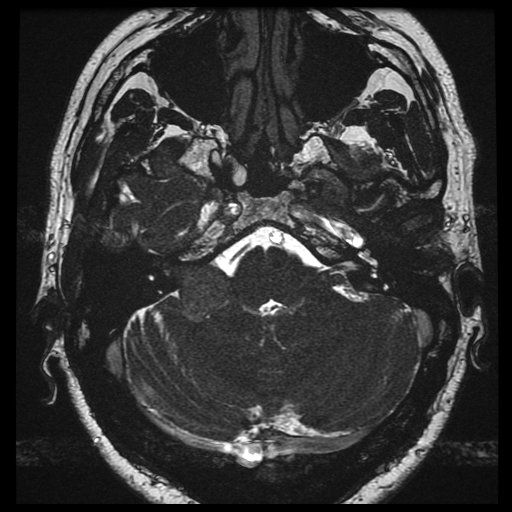
Axial MRI of the internal auditory canals at 1.5 T in a male patient, from routine clinical care. The patient's right is on the left of the image.
FIESTA, slice 33 of 64 (counted upward, 0.5 mm apart).
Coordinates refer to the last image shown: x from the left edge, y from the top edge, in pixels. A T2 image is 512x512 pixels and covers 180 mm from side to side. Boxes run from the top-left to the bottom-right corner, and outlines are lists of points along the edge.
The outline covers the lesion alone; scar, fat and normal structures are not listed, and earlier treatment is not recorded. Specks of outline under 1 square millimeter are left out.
Acoustic neuroma (vestibular schwannoma) on the right, box x1=169, y1=264, x2=235, y2=319. Longest in-plane diameter 25 mm, perpendicular width 20 mm. It is darker than the cerebrospinal fluid.
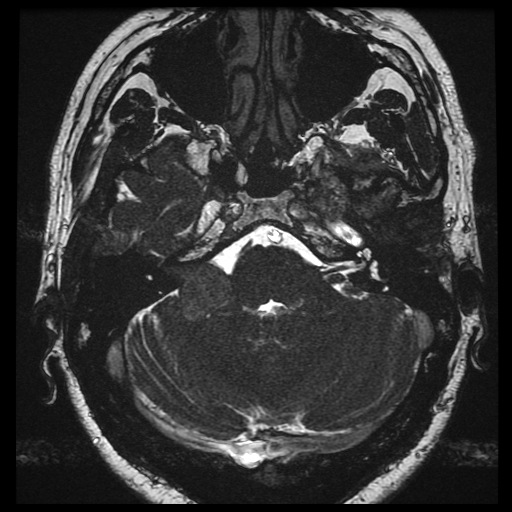
1 mm higher: slice 35/64.
Tumor: box x1=162, y1=263, x2=236, y2=322. Longest in-plane diameter 28 mm, perpendicular width 22 mm.
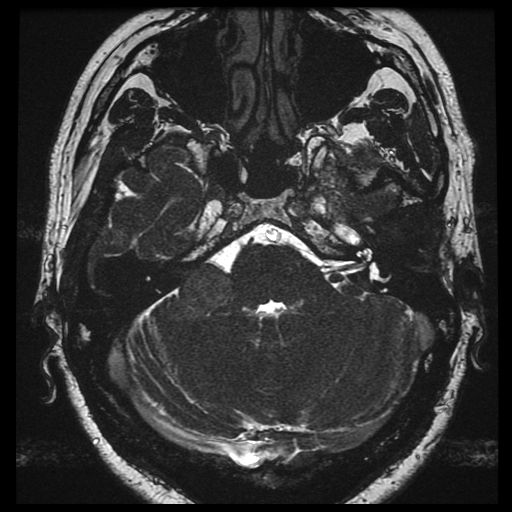
1 mm higher: slice 37/64.
Tumor: box x1=170, y1=263, x2=235, y2=319. Longest in-plane diameter 25 mm, perpendicular width 21 mm. It is darker than the cerebrospinal fluid.
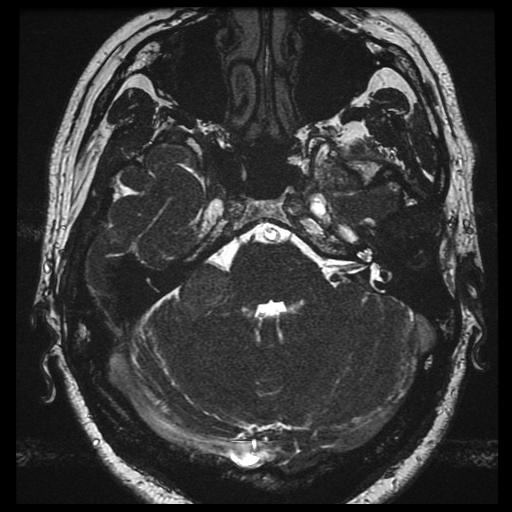
1 mm higher: slice 39/64.
Tumor: box x1=180, y1=263, x2=234, y2=320. Longest in-plane diameter 20 mm, perpendicular width 19 mm. Its signal is lower than that of CSF on this sequence.
Right acoustic neuroma (vestibular schwannoma), 28 x 22 mm at its widest on T2, 20 mm craniocaudally; volume 3.6 cm³.